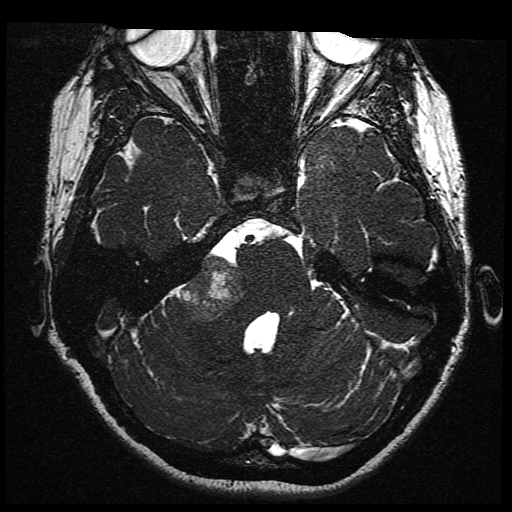
Axial 1.5 T MRI through the temporal bones and posterior fossa of a woman; standard radiological display.
Slice 65 of 96, heavily T2-weighted 3D FIESTA (0.4 mm spacing, numbered from below).
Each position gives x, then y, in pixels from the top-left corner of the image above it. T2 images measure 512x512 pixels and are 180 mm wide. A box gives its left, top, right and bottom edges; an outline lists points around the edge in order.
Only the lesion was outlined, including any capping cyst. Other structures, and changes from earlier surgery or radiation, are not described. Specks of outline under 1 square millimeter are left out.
Right vestibular schwannoma: box (x1=180 y1=257 x2=244 y2=323). On this slice it is 24 mm along its longest axis and 22 mm across. It is darker than the cerebrospinal fluid.
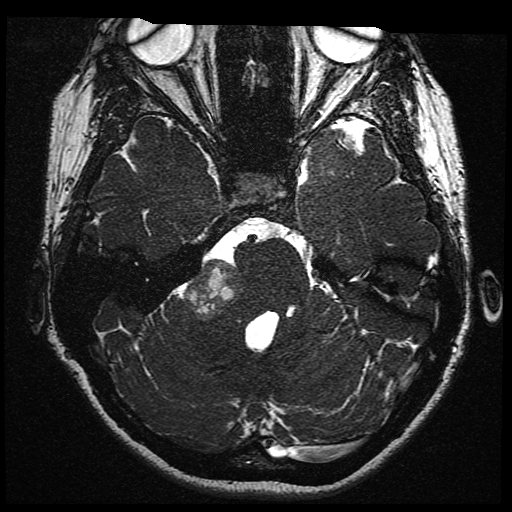
Slice 68 of 96, 1.2 mm higher.
Tumor: box (x1=185 y1=259 x2=242 y2=322). On this slice it is 23 mm along its longest axis and 18 mm across.
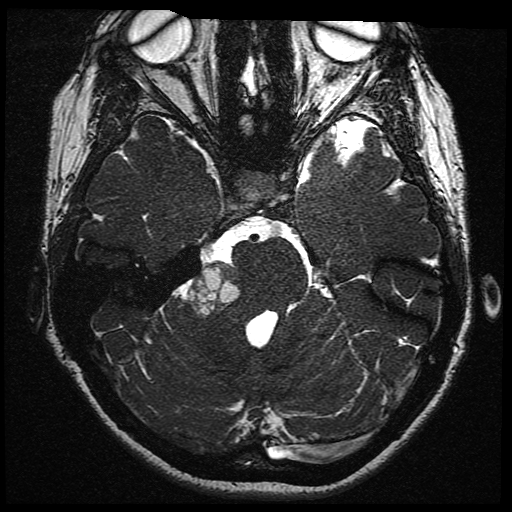
Slice 71 of 96, 1.2 mm higher.
Tumor: box (x1=189 y1=263 x2=240 y2=317). On this slice it is 22 mm along its longest axis and 16 mm across.
These levels pass through the upper part of the tumor, which is 33 mm tall in all.